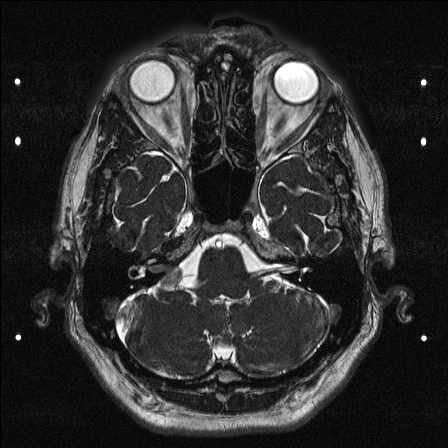
65-year-old man. Axial 1.5 T MRI through the skull base and posterior fossa, done to plan Gamma Knife treatment; right side of the patient on the left.
Heavily T2-weighted 3D CISS image, slice 22/80 from the bottom; slice spacing 1.5 mm.
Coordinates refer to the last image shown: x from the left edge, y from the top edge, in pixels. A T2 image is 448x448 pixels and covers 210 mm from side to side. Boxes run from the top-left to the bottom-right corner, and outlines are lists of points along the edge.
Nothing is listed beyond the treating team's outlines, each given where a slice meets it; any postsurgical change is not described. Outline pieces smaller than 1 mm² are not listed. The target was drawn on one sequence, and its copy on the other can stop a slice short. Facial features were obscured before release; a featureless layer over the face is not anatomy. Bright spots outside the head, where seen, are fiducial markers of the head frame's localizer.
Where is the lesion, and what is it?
Right vestibular schwannoma: box (x1=149 y1=264 x2=182 y2=287). On this slice it is 16 mm along its longest axis and 12 mm across. Compared with the bright fluid it appears gray.
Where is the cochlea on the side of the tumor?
The right cochlea: box (x1=147 y1=259 x2=156 y2=264).
This level passes through the lower part of the tumor, which is 18 mm tall in all.
The shortest distance from the tumor to the cochlea, over all slices, is 1 mm.